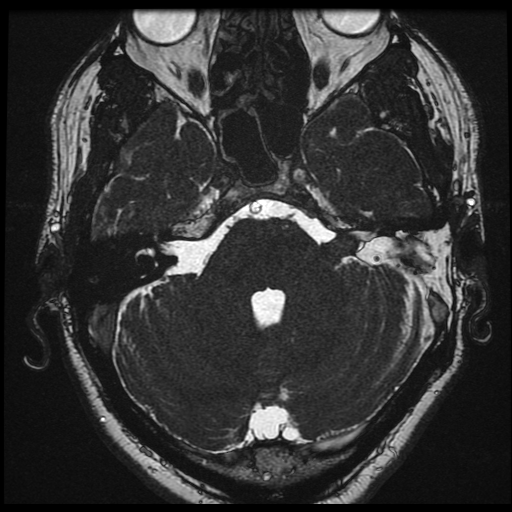
Axial 1.5 T MRI through the temporal bones and posterior fossa of a man; standard radiological display.
Slice 38 of 64, heavily T2-weighted 3D FIESTA (0.5 mm spacing, numbered from below).
FINDINGS:
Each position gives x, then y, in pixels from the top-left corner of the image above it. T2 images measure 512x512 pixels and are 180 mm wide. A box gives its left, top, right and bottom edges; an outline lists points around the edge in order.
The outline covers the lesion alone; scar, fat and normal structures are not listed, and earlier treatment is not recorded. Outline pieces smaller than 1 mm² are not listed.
On the patient's left side there is an acoustic neuroma (vestibular schwannoma): outline [361,242], [355,238], [352,238], [351,236], [340,235], [334,238], [332,241], [327,241], [326,243], [323,243], [320,246], [319,254], [323,260], [327,260], [332,265], [340,265], [340,261], [343,258], [350,257], [357,252]. It measures 15 x 10 mm on this slice (longest diameter and the width at right angles to it). It is darker than the cerebrospinal fluid.
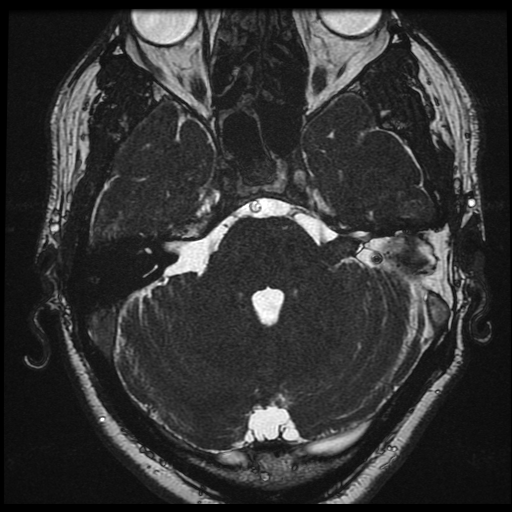
Slice 40 of 64, 1 mm higher.
Schwannoma, outline [361,240], [347,236], [339,236], [334,240], [323,243], [320,246], [320,257], [327,266], [334,268], [338,265], [340,261], [343,261], [344,259], [349,258], [353,255], [357,247], [361,245]. It measures 16 x 9.7 mm on this slice (longest diameter and the width at right angles to it).
Impression:
These levels pass through the middle part of the tumor, which is 13 mm tall in all.